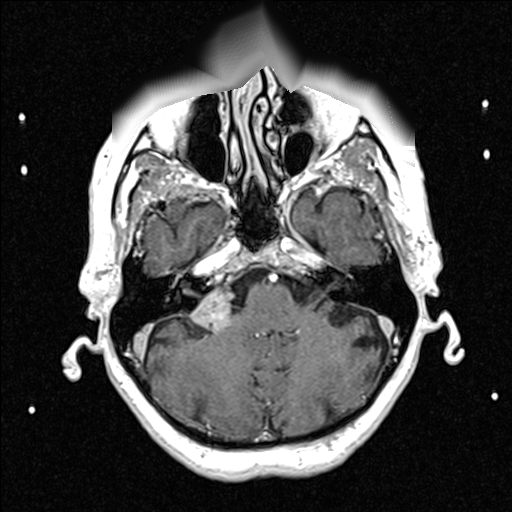
77-year-old woman. Axial 1.5 T MRI through the skull base and posterior fossa, done to plan Gamma Knife treatment; right side of the patient on the left.
T1-weighted with contrast, slice 35 of 120 (counted upward, 1.5 mm apart).
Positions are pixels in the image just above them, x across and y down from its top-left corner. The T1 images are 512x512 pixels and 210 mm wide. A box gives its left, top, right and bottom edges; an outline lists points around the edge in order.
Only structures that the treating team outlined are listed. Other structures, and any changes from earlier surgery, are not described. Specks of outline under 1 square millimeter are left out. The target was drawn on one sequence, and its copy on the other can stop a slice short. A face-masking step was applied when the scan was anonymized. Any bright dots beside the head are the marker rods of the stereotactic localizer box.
Right vestibular schwannoma: box {"x1": 192, "y1": 290, "x2": 232, "y2": 333}. It measures 18 x 15 mm on this slice (longest diameter and the width at right angles to it). It is bright after contrast.
Cochlea on the right, box {"x1": 179, "y1": 280, "x2": 192, "y2": 292}.
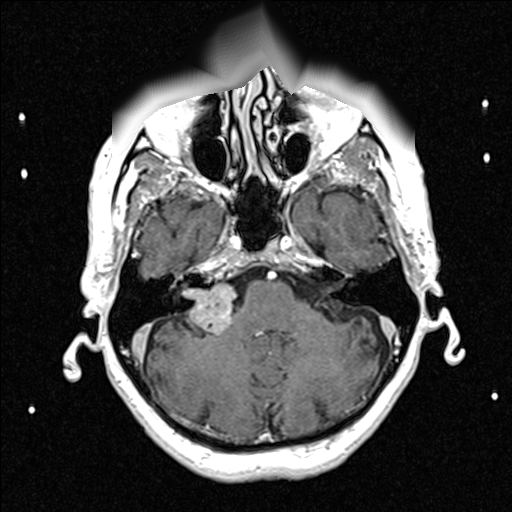
Next slice up, T1-weighted with contrast (36 of 120).
The tumor on this image: box {"x1": 182, "y1": 285, "x2": 236, "y2": 335}. It measures 24 x 21 mm on this slice (longest diameter and the width at right angles to it).
Cochlea on the right, box {"x1": 178, "y1": 280, "x2": 191, "y2": 290}.
These levels pass through the lower part of a right vestibular schwannoma that spans 18 mm from bottom to top.
At its closest, the tumor reaches to within a millimeter of the cochlea.